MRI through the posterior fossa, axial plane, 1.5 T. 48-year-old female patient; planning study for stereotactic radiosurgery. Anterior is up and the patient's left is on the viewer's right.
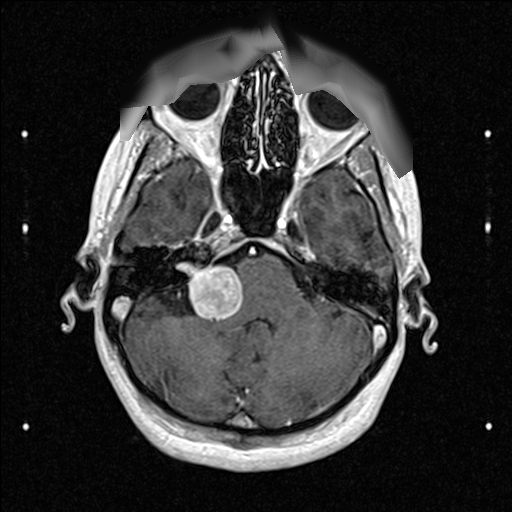
Post-gadolinium T1-weighted, slice 38 of 120 (counted upward, 1.5 mm apart).
FINDINGS:
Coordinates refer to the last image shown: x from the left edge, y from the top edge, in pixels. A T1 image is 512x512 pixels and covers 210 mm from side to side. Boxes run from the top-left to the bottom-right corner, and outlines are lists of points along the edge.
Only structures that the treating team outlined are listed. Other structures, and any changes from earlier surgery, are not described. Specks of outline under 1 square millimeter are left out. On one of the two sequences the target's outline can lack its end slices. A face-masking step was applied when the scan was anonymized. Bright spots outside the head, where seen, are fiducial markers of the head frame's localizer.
On the patient's right side there is a vestibular schwannoma: box left=176, top=262, right=244, bottom=321. On this slice it is 32 mm along its longest axis and 24 mm across. It enhances strongly and fairly evenly.
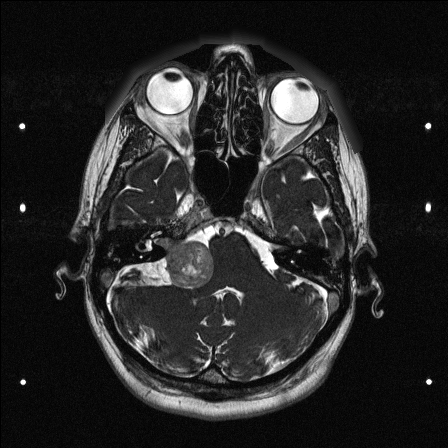
Heavily T2-weighted 3D CISS image at about the same level (slice 30 of 80).
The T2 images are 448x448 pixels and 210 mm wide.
The tumor on this image: 2 parts, box left=166, top=241, right=214, bottom=289; box left=155, top=238, right=171, bottom=248. It is darker than the cerebrospinal fluid.
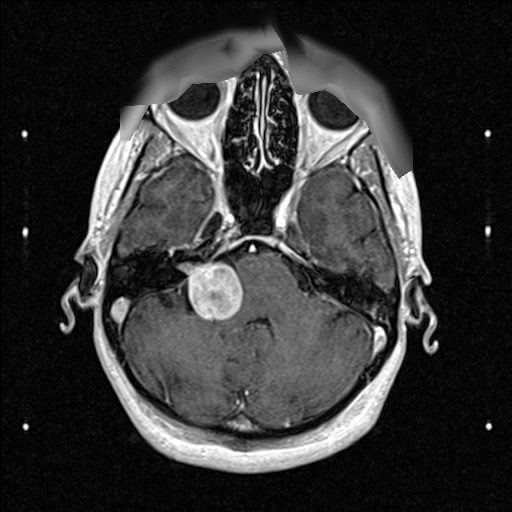
Post-gadolinium T1-weighted, one slice higher (39/120).
The tumor on this image: box left=179, top=263, right=244, bottom=320. On this slice it is 31 mm along its longest axis and 24 mm across. It is bright after contrast.
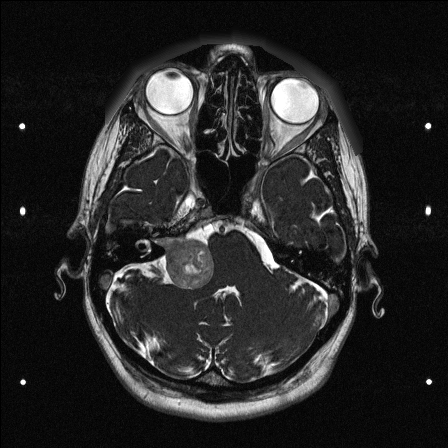
Heavily T2-weighted 3D CISS image at about the same level (slice 31 of 80).
The tumor on this image: box left=157, top=239, right=214, bottom=289. On this slice it is 31 mm along its longest axis and 24 mm across.
IMPRESSION:
Right vestibular schwannoma, 32 x 24 mm at its widest on T1, 32 mm craniocaudally; volume 7.3 cm³.